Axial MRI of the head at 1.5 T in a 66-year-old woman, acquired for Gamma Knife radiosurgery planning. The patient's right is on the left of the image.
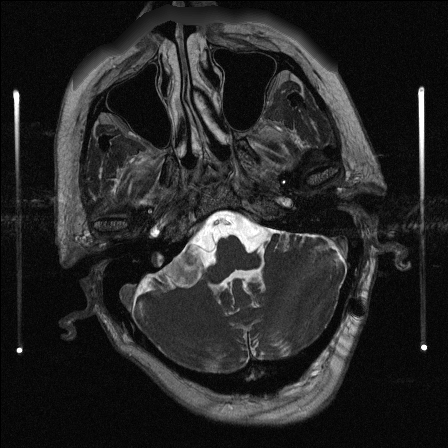
CISS image, slice 16/80 from the bottom; slice spacing 1.5 mm.
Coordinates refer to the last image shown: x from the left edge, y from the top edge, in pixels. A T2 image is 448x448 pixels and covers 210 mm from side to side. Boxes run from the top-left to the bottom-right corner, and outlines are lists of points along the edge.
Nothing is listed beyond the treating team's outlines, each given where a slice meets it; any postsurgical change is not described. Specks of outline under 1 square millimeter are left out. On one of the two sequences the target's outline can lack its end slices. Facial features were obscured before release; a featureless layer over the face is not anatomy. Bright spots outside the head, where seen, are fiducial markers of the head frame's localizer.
Right acoustic neuroma (vestibular schwannoma): outline (196, 246), (201, 251), (202, 260), (201, 272), (198, 280), (190, 287), (177, 284), (171, 275), (173, 259), (190, 246). On this slice it is 20 mm along its longest axis and 14 mm across. Its signal is lower than that of CSF on this sequence.
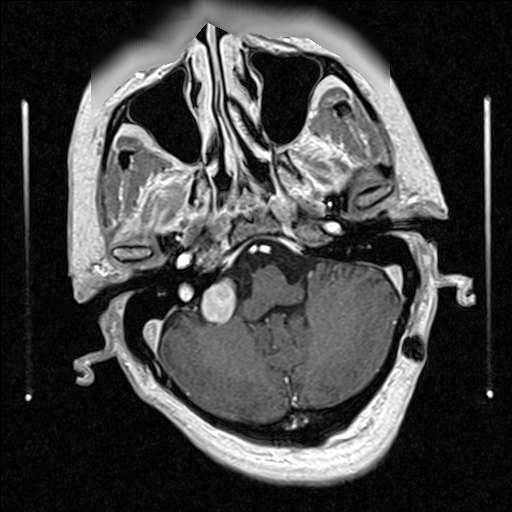
Nearly the same level, post-gadolinium T1-weighted, slice 27/120.
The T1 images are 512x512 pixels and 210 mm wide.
Tumor: outline (230, 278), (235, 283), (236, 292), (235, 307), (229, 321), (224, 324), (209, 321), (202, 311), (204, 293), (212, 286), (219, 283), (221, 279), (226, 277). On this slice it is 20 mm along its longest axis and 14 mm across. Enhancement is strong and mostly uniform.
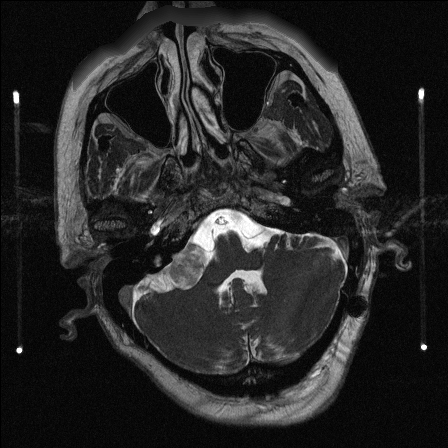
Next slice up, CISS (17 of 80).
Tumor: outline (197, 244), (204, 255), (203, 270), (194, 286), (190, 288), (181, 288), (174, 283), (169, 275), (173, 256), (188, 244). On this slice it is 22 mm along its longest axis and 16 mm across. Its signal is lower than that of CSF on this sequence.
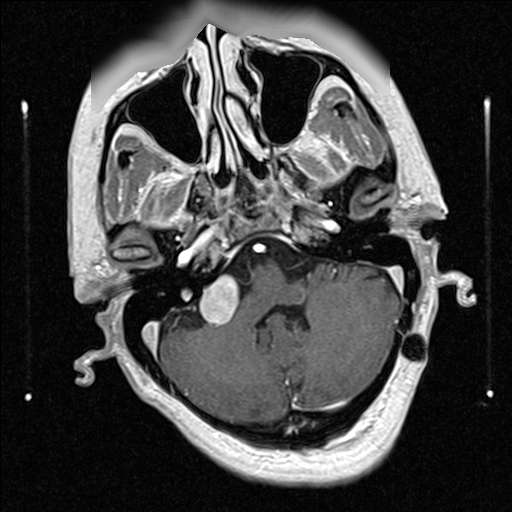
Nearly the same level, post-gadolinium T1-weighted, slice 28/120.
Tumor: outline (216, 325), (208, 322), (203, 317), (200, 311), (200, 303), (203, 290), (220, 276), (228, 275), (232, 277), (237, 285), (239, 304), (229, 322), (224, 325). On this slice it is 21 mm along its longest axis and 16 mm across. Enhancement is strong and mostly uniform.
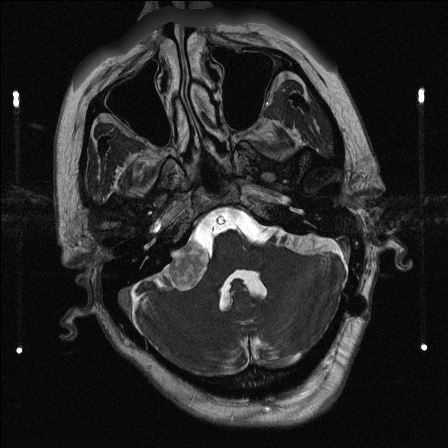
Next slice up, CISS (18 of 80).
Tumor: outline (196, 242), (204, 249), (206, 255), (204, 272), (199, 282), (192, 289), (178, 290), (169, 274), (169, 266), (173, 260), (171, 252), (189, 241). On this slice it is 24 mm along its longest axis and 18 mm across.
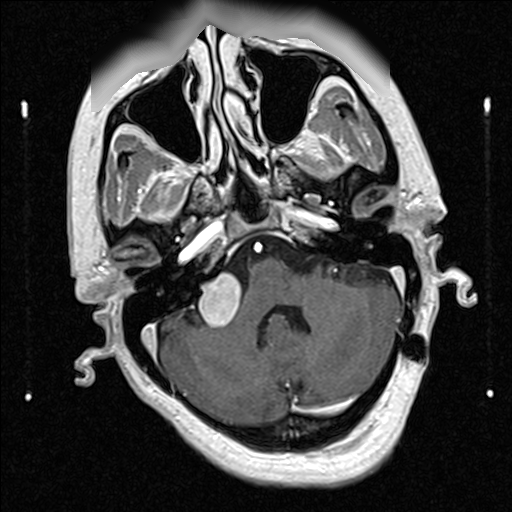
Nearly the same level, post-gadolinium T1-weighted, slice 29/120.
Tumor: outline (222, 273), (231, 274), (240, 284), (239, 307), (234, 318), (223, 327), (210, 327), (199, 309), (199, 300), (203, 293), (202, 286), (214, 280). On this slice it is 24 mm along its longest axis and 18 mm across. It enhances strongly and fairly evenly.
These levels pass through the lower part of the tumor, which is 21 mm tall in all.